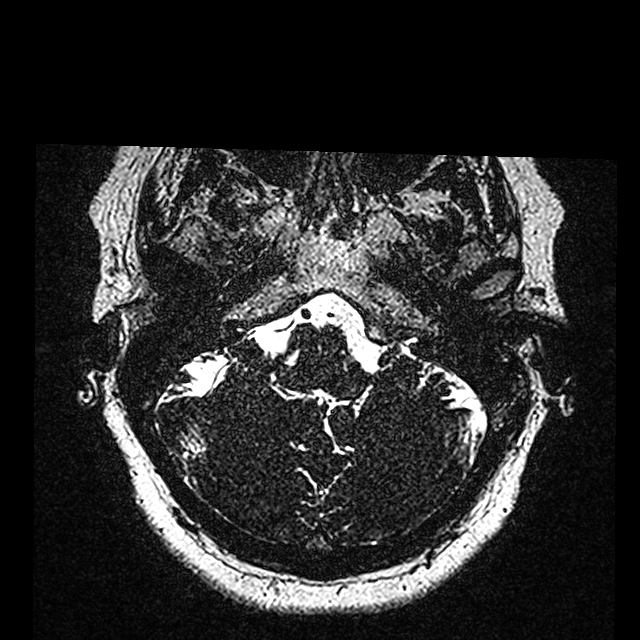
Axial MRI of the internal auditory canals at 1.5 T in a female patient, from routine clinical care. The patient's right is on the left of the image.
High-resolution T2-weighted (SPACE) image, slice 28/72 from the bottom; slice spacing 0.6 mm.
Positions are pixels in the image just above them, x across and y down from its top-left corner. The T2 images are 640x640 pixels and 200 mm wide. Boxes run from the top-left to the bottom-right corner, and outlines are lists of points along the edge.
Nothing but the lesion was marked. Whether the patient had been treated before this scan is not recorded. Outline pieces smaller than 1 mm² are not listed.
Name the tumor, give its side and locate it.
Acoustic neuroma (vestibular schwannoma) on the left, box x1=379, y1=344, x2=399, y2=367. Longest in-plane diameter 9.5 mm, perpendicular width 4.1 mm.
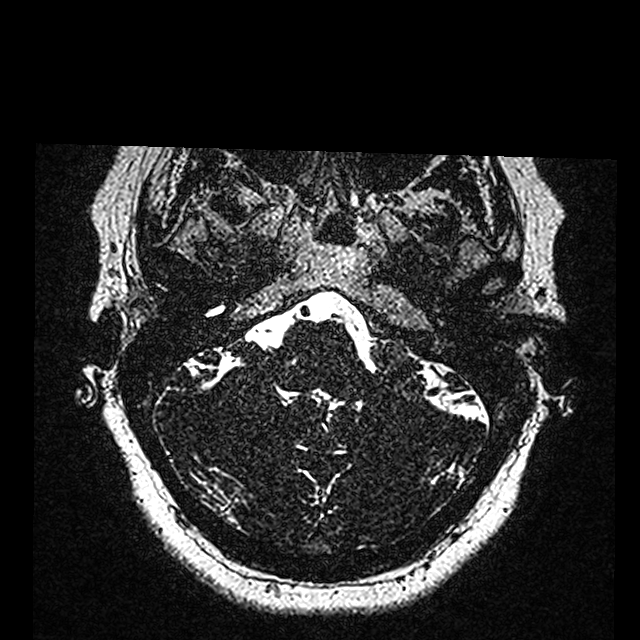
1.2 mm higher: slice 30/72.
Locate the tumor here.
Tumor: outline (x=371, y=340), (x=369, y=345), (x=369, y=354), (x=375, y=361), (x=377, y=369), (x=383, y=370), (x=387, y=373), (x=395, y=374), (x=402, y=371), (x=412, y=363), (x=413, y=359), (x=410, y=357), (x=406, y=348), (x=400, y=346), (x=399, y=344), (x=382, y=339). Longest in-plane diameter 15 mm, perpendicular width 9.9 mm. It is darker than the cerebrospinal fluid.
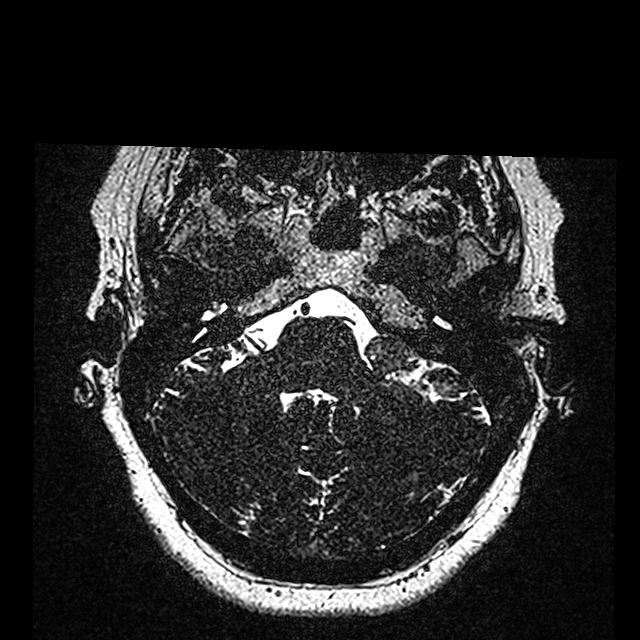
1.2 mm higher: slice 32/72.
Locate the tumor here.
Tumor: outline (x=365, y=349), (x=365, y=353), (x=377, y=375), (x=414, y=369), (x=418, y=362), (x=417, y=354), (x=404, y=339), (x=394, y=334), (x=383, y=334), (x=379, y=337), (x=374, y=337). Longest in-plane diameter 17 mm, perpendicular width 14 mm. Compared with the bright fluid it appears gray.
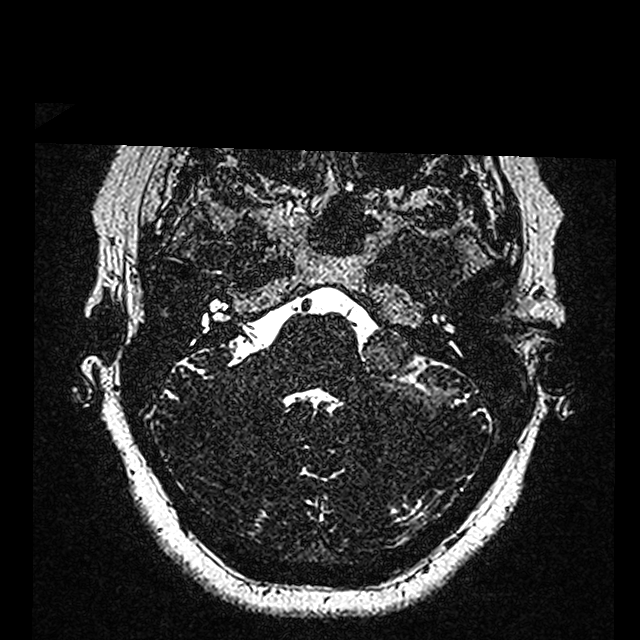
1.2 mm higher: slice 34/72.
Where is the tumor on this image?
Tumor: outline (x=379, y=329), (x=369, y=336), (x=365, y=343), (x=363, y=359), (x=373, y=375), (x=391, y=378), (x=415, y=359), (x=415, y=354), (x=409, y=344), (x=395, y=331). Longest in-plane diameter 17 mm, perpendicular width 15 mm.
These levels pass through the lower part of the tumor, which is 19 mm tall in all.